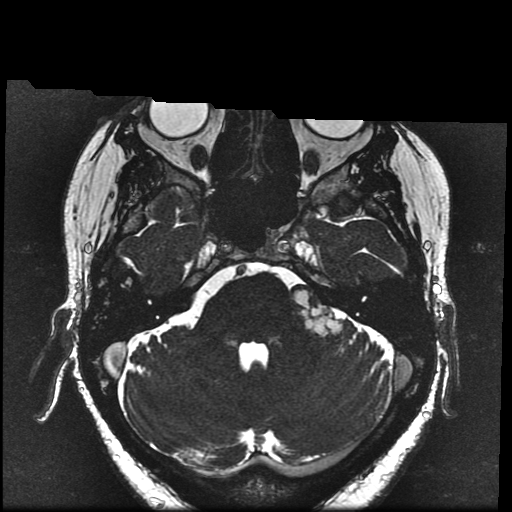
Routine MRI of the internal auditory meatuses and cerebellopontine angles, axial plane, 1.5 T, female patient. The patient's left is on the viewer's right.
High-resolution T2-weighted (FIESTA) image, slice 35/64 from the bottom; slice spacing 0.5 mm.
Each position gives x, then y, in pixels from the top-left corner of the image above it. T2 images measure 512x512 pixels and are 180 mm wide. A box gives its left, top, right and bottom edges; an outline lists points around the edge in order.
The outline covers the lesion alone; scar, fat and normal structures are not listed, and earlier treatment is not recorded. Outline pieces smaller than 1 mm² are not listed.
Left vestibular schwannoma: outline (293, 285), (290, 289), (292, 315), (302, 333), (323, 341), (340, 337), (345, 333), (344, 321), (335, 317), (333, 309), (327, 303), (323, 303), (311, 287). Longest in-plane diameter 25 mm, perpendicular width 14 mm.
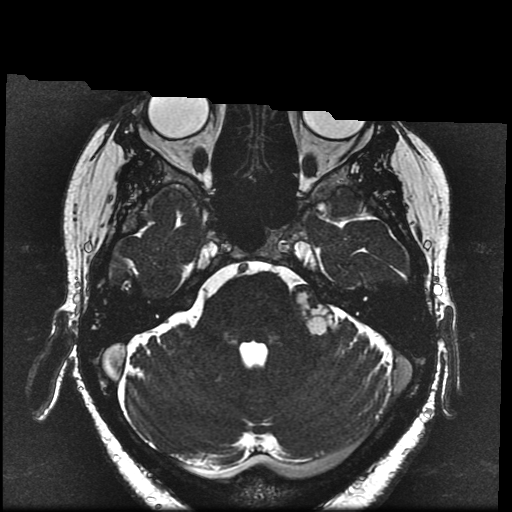
Slice 37 of 64, 1 mm higher.
Schwannoma, outline (294, 284), (290, 291), (290, 303), (297, 322), (305, 329), (307, 335), (323, 336), (334, 332), (334, 312), (319, 300), (311, 291), (309, 285). Longest in-plane diameter 22 mm, perpendicular width 12 mm.
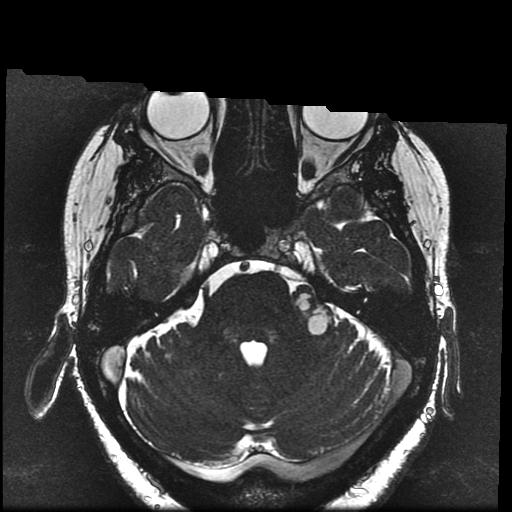
Slice 39 of 64, 1 mm higher.
Schwannoma, outline (294, 287), (292, 296), (295, 314), (309, 332), (309, 335), (323, 337), (325, 334), (332, 332), (335, 327), (335, 317), (330, 306), (321, 305), (315, 296), (315, 290), (311, 286), (299, 285). Longest in-plane diameter 21 mm, perpendicular width 12 mm.
These levels pass through the upper part of the tumor, which is 23 mm tall in all.